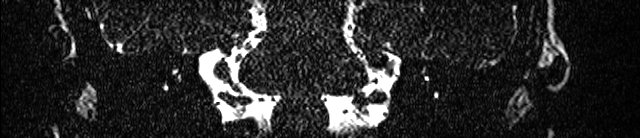
Coronal MRI of the internal auditory canals at 1.5 T in a male patient, from routine clinical care. The patient's right is on the left of the image. The slices were reformatted from a 3D acquisition.
Slice 80 of 136, T2-weighted (0.4 mm spacing, numbered from anterior to posterior).
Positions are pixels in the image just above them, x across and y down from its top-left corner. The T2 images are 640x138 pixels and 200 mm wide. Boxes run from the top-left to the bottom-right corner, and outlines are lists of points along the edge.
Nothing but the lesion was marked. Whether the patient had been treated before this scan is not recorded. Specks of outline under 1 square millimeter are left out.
On the patient's right side there is a vestibular schwannoma: outline [220, 61], [219, 63], [216, 64], [213, 71], [215, 71], [216, 75], [218, 75], [219, 80], [221, 80], [223, 82], [226, 82], [226, 81], [230, 82], [231, 81], [231, 75], [229, 72], [230, 72], [231, 68], [230, 68], [228, 62]. On this slice it is 7.2 mm along its longest axis and 5.4 mm across.
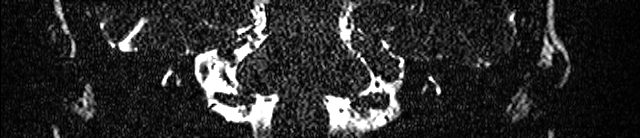
1.2 mm further back: slice 83/136.
The tumor on this image: box left=219, top=69, right=229, bottom=81. On this slice it is 4.3 mm along its longest axis and 2.7 mm across.
These levels pass through the back part of a right vestibular schwannoma that spans 11 mm from front to back.